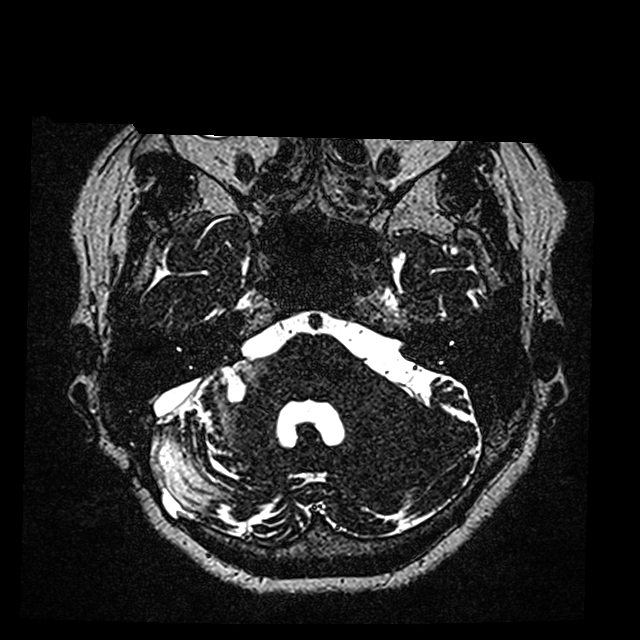
Routine clinical MRI of the inner ear region (axial, 1.5 T), woman; right side of the patient on the left.
Slice 46 of 72, heavily T2-weighted (0.6 mm spacing, numbered from below).
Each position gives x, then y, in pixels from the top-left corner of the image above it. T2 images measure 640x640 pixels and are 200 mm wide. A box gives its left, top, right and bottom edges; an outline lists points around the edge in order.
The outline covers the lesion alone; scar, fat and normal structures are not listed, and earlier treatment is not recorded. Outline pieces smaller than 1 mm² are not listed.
Vestibular schwannoma (acoustic neuroma) on the right, box {"left": 229, "top": 348, "right": 243, "bottom": 361}. Longest in-plane diameter 4.9 mm, perpendicular width 4.1 mm.
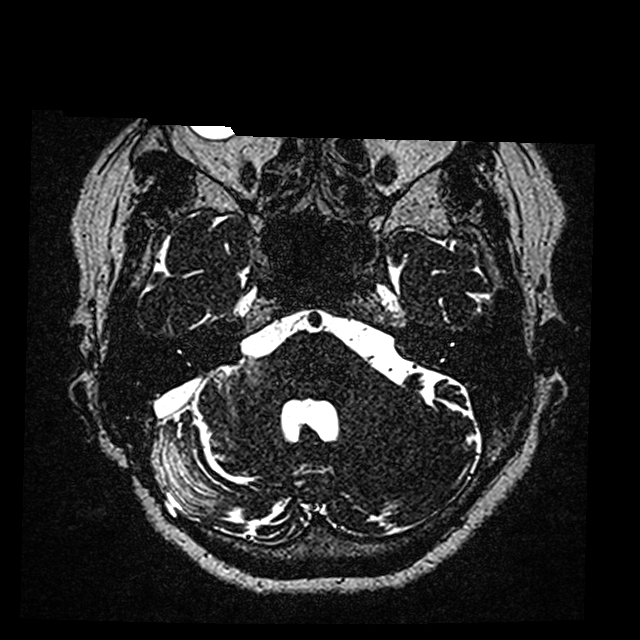
Slice 48 of 72.
Schwannoma, box {"left": 227, "top": 348, "right": 243, "bottom": 364}. Longest in-plane diameter 6.4 mm, perpendicular width 4 mm.
These levels pass through the middle part of a right vestibular schwannoma (acoustic neuroma) that spans 10 mm from bottom to top.